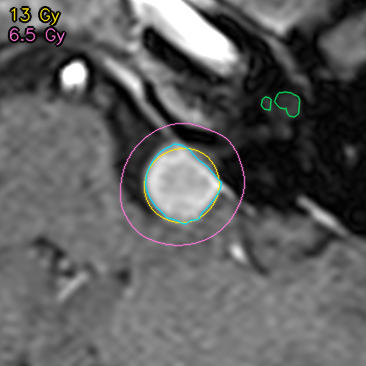
Close-up axial MR images (50 mm field) with the lines of a single-session Gamma Knife plan; 29-year-old female patient, patient's left on the viewer's right.
Post-gadolinium T1-weighted, lower part of the target.
FINDINGS:
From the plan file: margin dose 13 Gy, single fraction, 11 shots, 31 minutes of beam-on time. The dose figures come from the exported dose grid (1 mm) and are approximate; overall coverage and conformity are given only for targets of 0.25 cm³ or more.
Cyan: the target, a left vestibular schwannoma (acoustic neuroma). Yellow: the 13 Gy prescription isodose line. Pink: the 6.5 Gy line, half the prescription. The green line outlines the left cochlea. On this slice about 96% of the target is inside the prescription isodose. The cochlea lies outside the 6.5 Gy line on this slice.
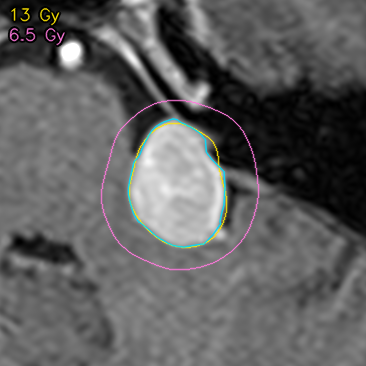
Post-gadolinium T1-weighted, largest cross-section of the target.
The prescription line encloses essentially the whole target on this slice.
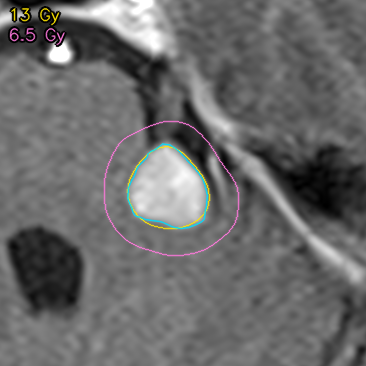
Post-gadolinium T1-weighted, upper part of the target.
On this slice about 98% of the target is inside the prescription isodose.
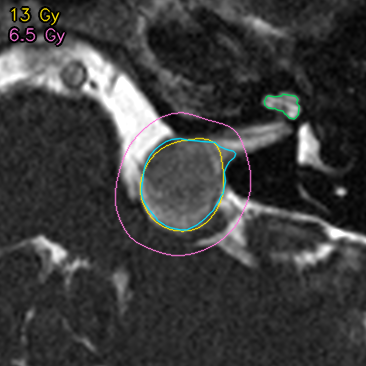
CISS, level of the cochlea.
On this slice about 95% of the target is inside the prescription isodose. The cochlea lies outside the 6.5 Gy line on this slice.
Summary:
The target volume is 2.0 cm³ and the prescription isodose volume is 2.0 cm³. Coverage is about 95% and selectivity about 0.95, for a Paddick conformity index of about 0.90. The gradient index is about 2.6. The maximum dose is about 29 Gy, so the prescription falls on the 44% isodose.
Whole-cochlea dose: mean ~2.2 Gy, maximum ~2.9 Gy.